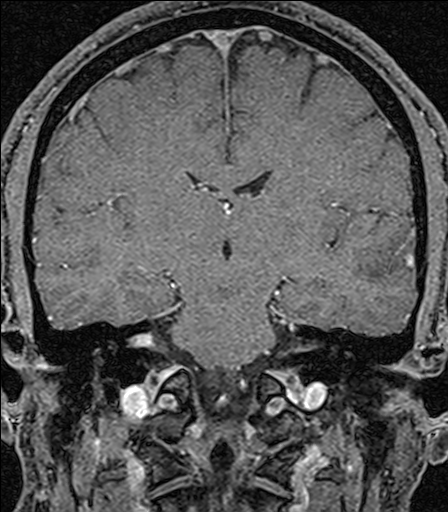
Coronal 1.5 T MRI through the temporal bones and posterior fossa of a man; standard radiological display.
Contrast-enhanced T1-weighted, slice 15 of 30 (counted from the front, 1 mm apart).
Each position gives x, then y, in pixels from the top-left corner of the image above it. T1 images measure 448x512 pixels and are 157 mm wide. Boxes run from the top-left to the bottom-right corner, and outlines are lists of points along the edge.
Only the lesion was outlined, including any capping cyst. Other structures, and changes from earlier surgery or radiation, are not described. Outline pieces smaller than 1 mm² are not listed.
On the patient's right side there is a vestibular schwannoma (acoustic neuroma): box [126, 333, 156, 347]. Longest in-plane diameter 11 mm, perpendicular width 6.6 mm. Enhancement is strong and mostly uniform.
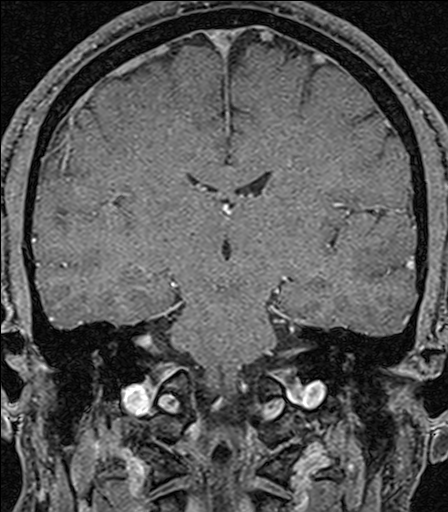
Slice 16 of 30.
Schwannoma, box [132, 333, 155, 346]. Longest in-plane diameter 8.4 mm, perpendicular width 5.5 mm. It enhances and is brighter than brain.
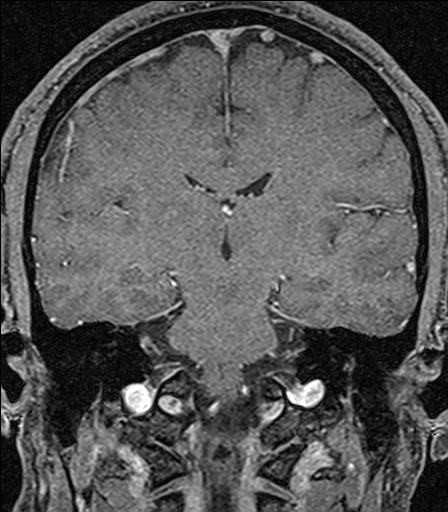
Slice 17 of 30.
Schwannoma, box [140, 337, 153, 346]. Longest in-plane diameter 5.2 mm, perpendicular width 3.5 mm.
These levels pass through the back part of a right vestibular schwannoma (acoustic neuroma) that spans 8 mm from front to back.